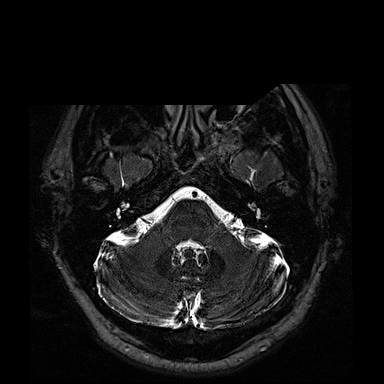
Axial 3 T MRI through the temporal bones and posterior fossa of a man; standard radiological display.
T2-weighted 3D SPACE, slice 22 of 56 (counted upward, 0.6 mm apart).
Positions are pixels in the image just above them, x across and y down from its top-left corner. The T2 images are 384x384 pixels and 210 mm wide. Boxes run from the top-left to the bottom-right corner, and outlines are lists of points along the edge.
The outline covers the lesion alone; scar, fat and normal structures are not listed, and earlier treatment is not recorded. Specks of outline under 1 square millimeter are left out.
Vestibular schwannoma on the left, box {"x1": 239, "y1": 211, "x2": 248, "y2": 216}. It measures 5.3 x 2.7 mm on this slice (longest diameter and the width at right angles to it). The tumor's outline begins on this slice and continues upward.
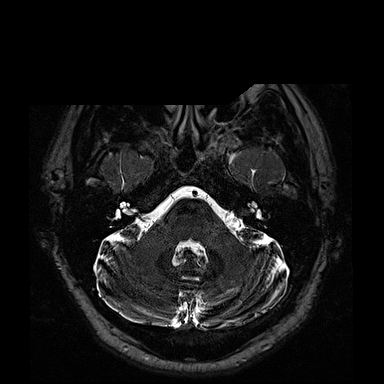
Slice 24 of 56, 1.1 mm higher.
Schwannoma, box {"x1": 237, "y1": 207, "x2": 251, "y2": 217}. It measures 8 x 6.6 mm on this slice (longest diameter and the width at right angles to it). It is darker than the cerebrospinal fluid.
These levels pass through the lower part of a left vestibular schwannoma that spans 8.2 mm from bottom to top.